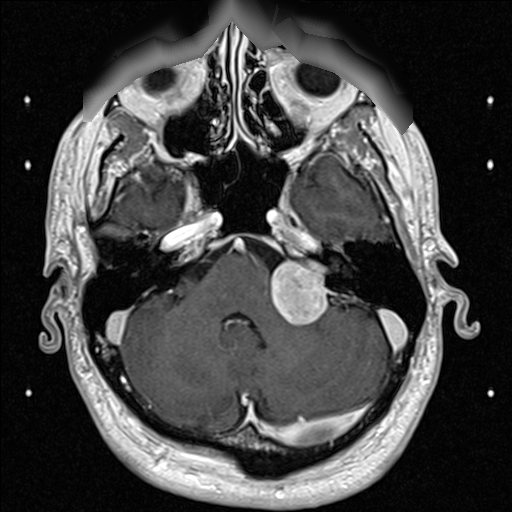
Axial MRI of the head at 1.5 T in a 51-year-old male patient, acquired for Gamma Knife radiosurgery planning. The patient's right is on the left of the image.
T1-weighted with contrast, slice 36 of 120 (counted upward, 1.5 mm apart).
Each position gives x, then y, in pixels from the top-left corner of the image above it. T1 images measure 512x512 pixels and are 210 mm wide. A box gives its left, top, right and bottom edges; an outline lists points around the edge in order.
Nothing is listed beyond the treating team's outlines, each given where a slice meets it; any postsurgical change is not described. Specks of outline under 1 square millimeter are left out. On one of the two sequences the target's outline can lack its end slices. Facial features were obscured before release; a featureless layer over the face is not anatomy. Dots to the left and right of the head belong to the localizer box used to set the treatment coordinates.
There is a left-sided vestibular schwannoma, outline (286,261), (295,262), (304,267), (308,266), (309,261), (326,269), (323,273), (328,307), (317,320), (309,324), (290,323), (273,303), (272,278), (276,269). Longest in-plane diameter 27 mm, perpendicular width 25 mm. It enhances strongly and fairly evenly.
The left cochlea: box (x1=330 y1=256 x2=343 y2=264).
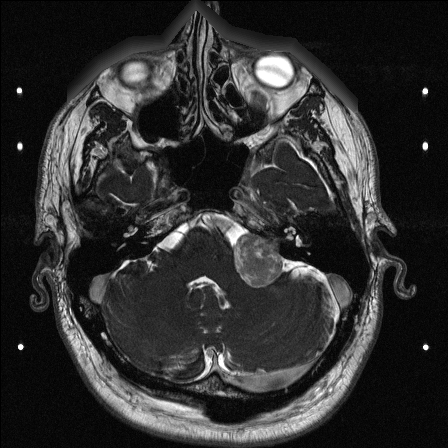
CISS image at about the same level (slice 34 of 80).
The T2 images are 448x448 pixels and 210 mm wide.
Schwannoma, outline (272,283), (262,287), (252,287), (242,279), (236,270), (234,261), (234,246), (237,240), (244,234), (250,233), (265,238), (266,237), (278,244), (277,246), (282,269), (280,275). Longest in-plane diameter 27 mm, perpendicular width 23 mm. It is darker than the cerebrospinal fluid.
The left cochlea: box (x1=284 y1=226 x2=296 y2=234).
This level passes through the lower part of the tumor, which is 26 mm tall in all.
The shortest distance from the tumor to the cochlea, over all slices, is 2.4 mm.